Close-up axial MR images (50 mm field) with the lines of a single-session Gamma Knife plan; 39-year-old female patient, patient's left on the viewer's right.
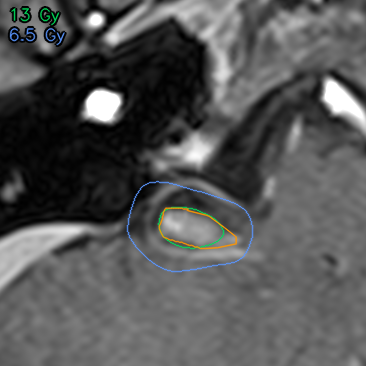
Lower level, contrast-enhanced T1-weighted 3D gradient-echo.
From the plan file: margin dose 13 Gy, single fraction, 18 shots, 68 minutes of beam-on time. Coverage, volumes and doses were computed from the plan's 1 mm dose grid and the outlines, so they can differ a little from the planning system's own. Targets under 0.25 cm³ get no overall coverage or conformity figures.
A right vestibular schwannoma is outlined in orange. The prescription dose of 13 Gy is drawn in green and the 6.5 Gy isodose in blue. The prescription line covers about 86% of the target on this slice.
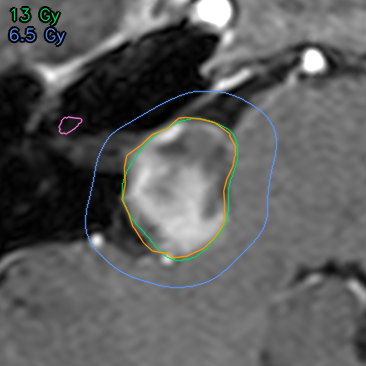
Level of the largest cross-section, contrast-enhanced T1-weighted 3D gradient-echo.
The pink line outlines the right cochlea. The prescription line covers about 96% of the target on this slice. The cochlea lies outside the 6.5 Gy line on this slice.
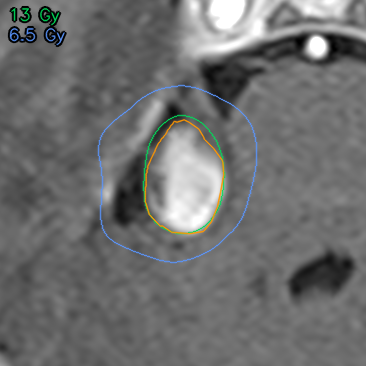
Upper level, contrast-enhanced T1-weighted 3D gradient-echo.
The prescription line encloses essentially the whole target on this slice.
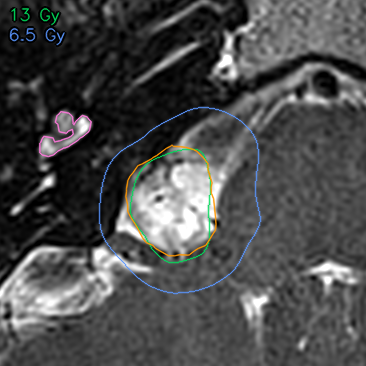
Cochlear level, thin-slice T2-weighted TSE.
The prescription line covers about 92% of the target on this slice. The cochlea lies outside the 6.5 Gy line on this slice.
The 13 Gy line is the 51% isodose (maximum about 25 Gy). It encloses 3.4 cm³ and covers about 94% of the 3.3 cm³ target, with selectivity near 0.91, a Paddick index near 0.86 and a gradient index near 3.1.
Over all its slices, the cochlea receives a mean dose of about 2.7 Gy and a maximum of about 4.1 Gy.